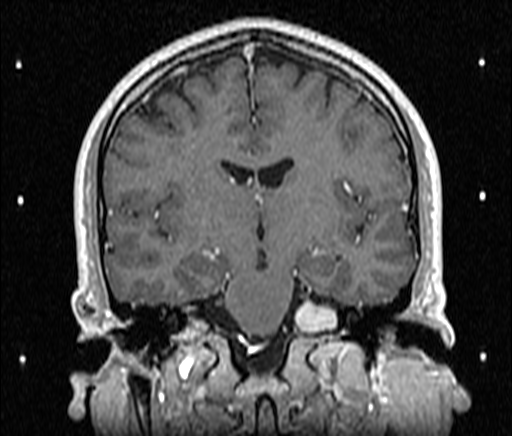
Stereotactic planning MRI (1.5 T), 36-year-old man, reformatted in the coronal plane from axial slices. Superior is up; the patient's left is on the viewer's right.
Contrast-enhanced T1-weighted 3D gradient-echo, coronal plane 1 of 3, front to back.
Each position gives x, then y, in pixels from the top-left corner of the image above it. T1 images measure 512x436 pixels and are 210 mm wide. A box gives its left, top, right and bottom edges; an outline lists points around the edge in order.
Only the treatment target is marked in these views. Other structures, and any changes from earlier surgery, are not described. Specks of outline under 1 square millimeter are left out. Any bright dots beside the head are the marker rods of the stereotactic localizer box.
There is a left-sided vestibular schwannoma, box {"x1": 295, "y1": 302, "x2": 337, "y2": 332}. It measures 17 mm from side to side and 12 mm from top to bottom in this plane. It enhances strongly and fairly evenly.
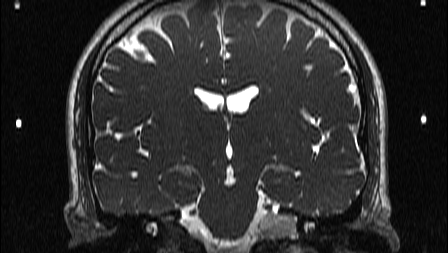
The same plane, CISS.
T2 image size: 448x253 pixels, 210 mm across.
The tumor on this image: box {"x1": 259, "y1": 212, "x2": 296, "y2": 238}. It measures 17 mm from side to side and 12 mm from top to bottom in this plane. Its signal is lower than that of CSF on this sequence.
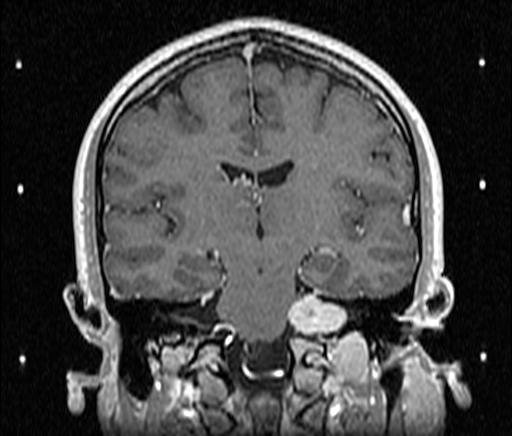
Contrast-enhanced T1-weighted 3D gradient-echo, coronal plane 2 of 3, front to back.
The tumor on this image: box {"x1": 288, "y1": 295, "x2": 346, "y2": 335}. It measures 24 mm from side to side and 16 mm from top to bottom in this plane.
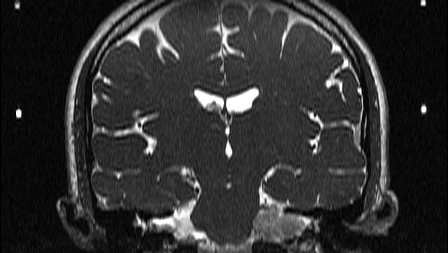
The same plane, CISS.
The tumor on this image: box {"x1": 253, "y1": 206, "x2": 304, "y2": 241}. It measures 24 mm from side to side and 16 mm from top to bottom in this plane.
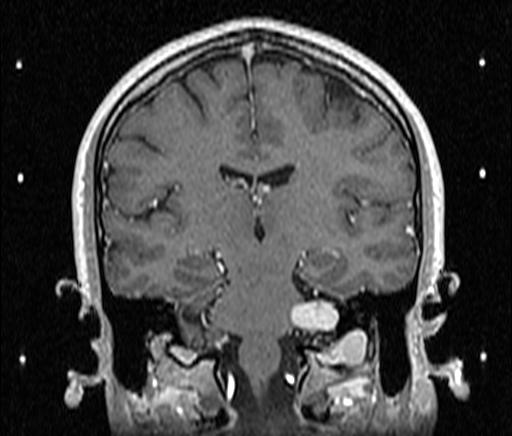
Contrast-enhanced T1-weighted 3D gradient-echo, coronal plane 3 of 3, front to back.
The tumor on this image: box {"x1": 290, "y1": 300, "x2": 339, "y2": 331}. It measures 20 mm from side to side and 13 mm from top to bottom in this plane. The lesion enhances fairly homogeneously.
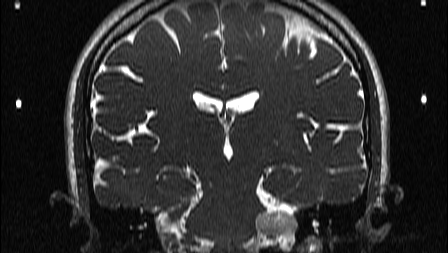
The same plane, CISS.
The tumor on this image: box {"x1": 255, "y1": 210, "x2": 298, "y2": 237}. It measures 20 mm from side to side and 13 mm from top to bottom in this plane.
From the outlines on all axial T1 slices, the tumor spans 24 mm from side to side, 19 mm from front to back and 16 mm from bottom to top; its volume is 3.2 cm³.